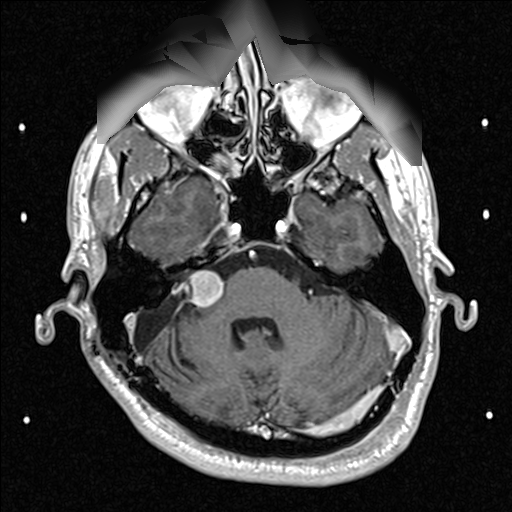
MRI through the posterior fossa, axial plane, 1.5 T. 37-year-old male patient; planning study for stereotactic radiosurgery. Anterior is up and the patient's left is on the viewer's right.
Slice 48 of 120, contrast-enhanced T1-weighted (1.5 mm spacing, numbered from below).
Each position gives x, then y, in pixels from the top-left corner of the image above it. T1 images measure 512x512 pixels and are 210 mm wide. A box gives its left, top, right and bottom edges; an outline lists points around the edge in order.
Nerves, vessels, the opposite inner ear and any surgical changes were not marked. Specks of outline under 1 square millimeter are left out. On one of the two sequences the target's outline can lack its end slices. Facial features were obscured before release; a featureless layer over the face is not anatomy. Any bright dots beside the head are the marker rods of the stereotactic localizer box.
Vestibular schwannoma on the right, box left=190, top=271, right=224, bottom=307. It measures 15 x 15 mm on this slice (longest diameter and the width at right angles to it). Enhancement is strong and mostly uniform.
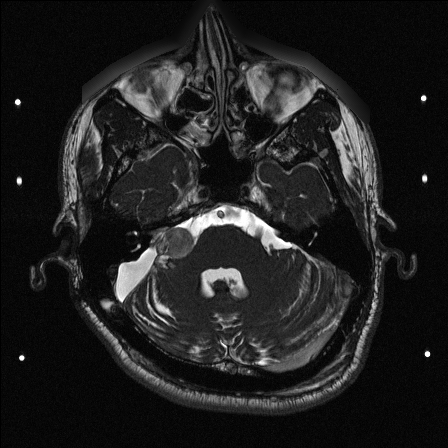
Thin-slice T2-weighted CISS image at about the same level (slice 34 of 80).
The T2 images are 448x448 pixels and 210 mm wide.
The tumor on this image: box left=165, top=227, right=194, bottom=259. It measures 15 x 15 mm on this slice (longest diameter and the width at right angles to it). It is darker than the cerebrospinal fluid.
This level passes through the middle part of a right vestibular schwannoma that spans 20 mm from bottom to top.